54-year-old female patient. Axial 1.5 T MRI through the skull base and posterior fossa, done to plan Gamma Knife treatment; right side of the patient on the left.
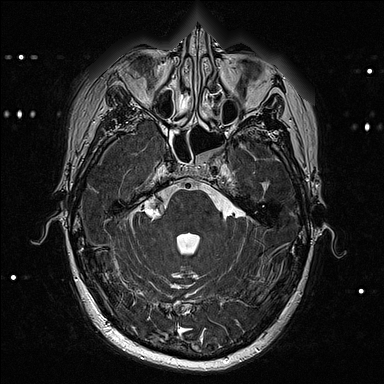
Slice 13 of 40, thin-slice T2-weighted TSE (1.5 mm spacing, numbered from below).
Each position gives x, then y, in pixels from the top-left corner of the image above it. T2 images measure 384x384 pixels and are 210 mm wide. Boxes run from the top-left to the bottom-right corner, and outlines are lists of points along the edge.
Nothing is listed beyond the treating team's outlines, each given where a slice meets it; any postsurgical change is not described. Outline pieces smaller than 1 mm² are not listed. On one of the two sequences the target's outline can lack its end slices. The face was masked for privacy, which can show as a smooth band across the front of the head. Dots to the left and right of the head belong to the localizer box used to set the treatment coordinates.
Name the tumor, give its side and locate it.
Right acoustic neuroma (vestibular schwannoma): box {"x1": 147, "y1": 202, "x2": 163, "y2": 218}. On this slice it is 9.2 mm along its longest axis and 8.4 mm across.
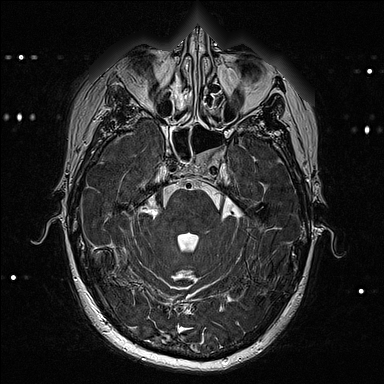
Thin-slice T2-weighted TSE, one slice higher (14/40).
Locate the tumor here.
Schwannoma, box {"x1": 150, "y1": 207, "x2": 159, "y2": 214}. On this slice it is 4.9 mm along its longest axis and 3.9 mm across.
These levels pass through the upper part of a right acoustic neuroma (vestibular schwannoma) that spans 16 mm from bottom to top.